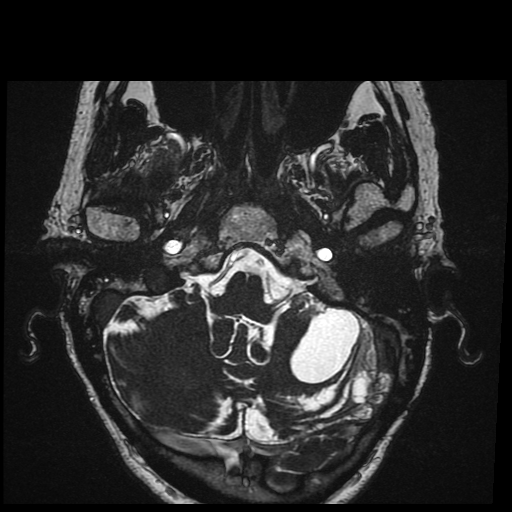
Routine MRI of the internal auditory meatuses and cerebellopontine angles, axial plane, 1.5 T, woman. The patient's left is on the viewer's right.
High-resolution T2-weighted (FIESTA) image, slice 29/72 from the bottom; slice spacing 0.5 mm.
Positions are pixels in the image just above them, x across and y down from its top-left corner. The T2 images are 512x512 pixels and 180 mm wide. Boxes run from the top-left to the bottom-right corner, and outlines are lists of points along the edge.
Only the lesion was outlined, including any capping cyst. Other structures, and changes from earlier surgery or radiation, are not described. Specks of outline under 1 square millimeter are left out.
On the patient's left side there is a vestibular schwannoma: outline (349 310), (326 308), (322 314), (312 317), (308 332), (291 358), (291 369), (302 382), (316 384), (329 380), (347 362), (359 333), (359 323). On this slice it is 30 mm along its longest axis and 19 mm across.
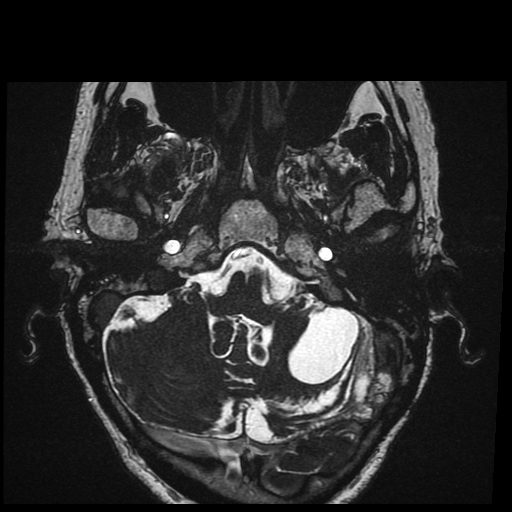
1 mm higher: slice 31/72.
Schwannoma, 2 parts, outline (345 308), (327 307), (312 314), (310 322), (290 352), (289 369), (295 378), (309 383), (320 383), (335 375), (345 365), (349 352), (356 343), (358 317); box {"x1": 294, "y1": 283, "x2": 306, "y2": 298}.
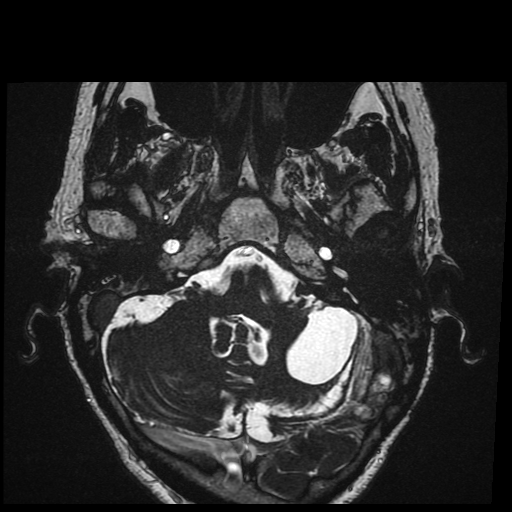
1 mm higher: slice 33/72.
Schwannoma, 2 parts, outline (347 309), (324 307), (309 314), (307 327), (287 352), (286 362), (290 375), (303 382), (322 383), (339 372), (350 356), (357 332), (357 322); box {"x1": 295, "y1": 283, "x2": 311, "y2": 297}.
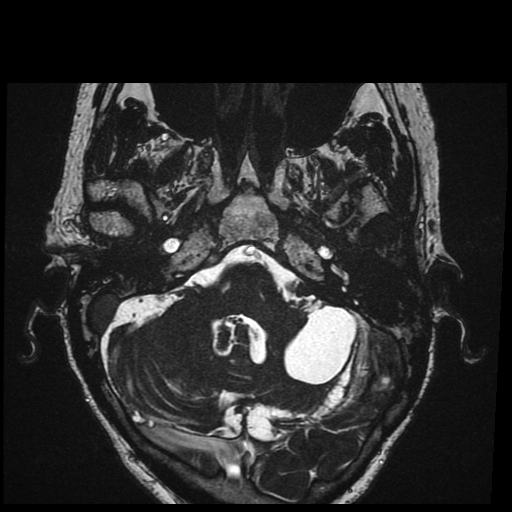
1 mm higher: slice 35/72.
Schwannoma, 2 parts, outline (347 309), (311 308), (307 327), (287 352), (286 362), (290 375), (303 382), (322 383), (339 372), (350 356), (357 332), (357 322); outline (285 284), (286 288), (288 290), (294 291), (298 297), (311 295), (311 292), (309 291), (308 286), (304 282), (288 281).
These levels pass through the middle part of the tumor, which is 30 mm tall in all.